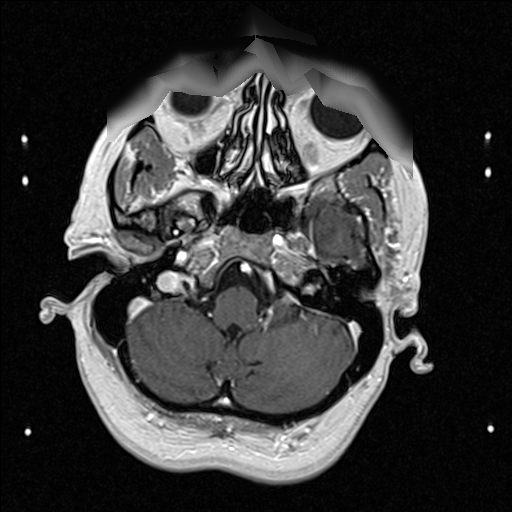
Axial MRI of the head at 1.5 T in a 54-year-old female patient, acquired for Gamma Knife radiosurgery planning. The patient's right is on the left of the image.
Post-gadolinium T1-weighted, slice 32 of 120 (counted upward, 1.5 mm apart).
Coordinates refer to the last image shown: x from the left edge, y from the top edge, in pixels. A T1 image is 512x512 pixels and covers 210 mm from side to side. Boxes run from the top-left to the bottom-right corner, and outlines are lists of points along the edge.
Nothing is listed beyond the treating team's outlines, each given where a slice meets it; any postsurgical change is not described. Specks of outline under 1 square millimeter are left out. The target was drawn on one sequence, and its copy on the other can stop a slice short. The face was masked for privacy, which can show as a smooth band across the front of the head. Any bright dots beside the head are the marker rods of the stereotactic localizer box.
Vestibular schwannoma on the left, 2 parts, box left=282, top=294, right=294, bottom=304; box left=303, top=285, right=314, bottom=293. It is bright after contrast. This is the lowest slice with a tumor outline.
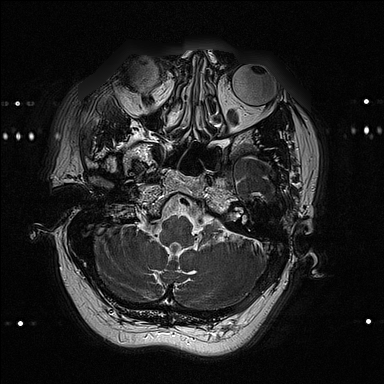
The matching T2-weighted 3D turbo spin-echo slice (17 of 40).
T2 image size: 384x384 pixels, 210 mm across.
Tumor: box left=211, top=218, right=228, bottom=228. It measures 9.5 x 4.7 mm on this slice (longest diameter and the width at right angles to it). Its signal is lower than that of CSF on this sequence.
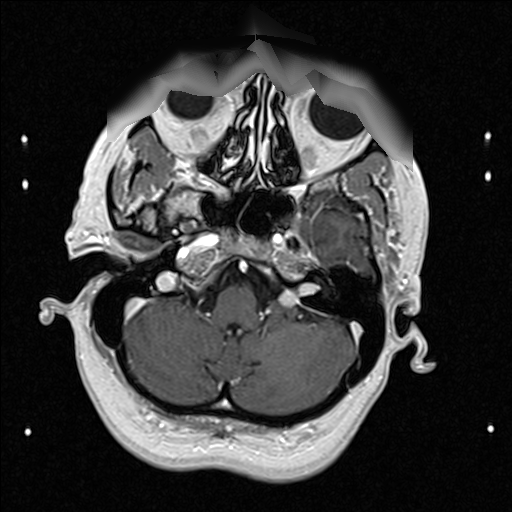
Slice 33 of 120, post-gadolinium T1-weighted.
Tumor: outline [279, 301], [279, 299], [284, 292], [289, 291], [296, 292], [300, 286], [303, 284], [313, 284], [317, 285], [318, 288], [314, 294], [301, 297], [295, 305], [290, 307], [283, 306]. It measures 17 x 7.3 mm on this slice (longest diameter and the width at right angles to it).
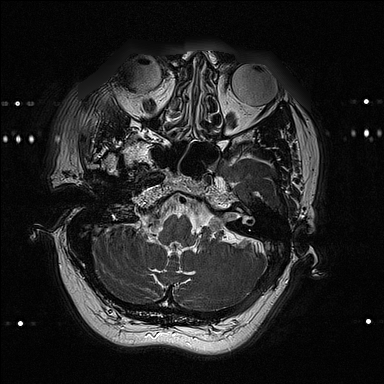
The matching T2-weighted 3D turbo spin-echo slice (18 of 40).
Tumor: outline [238, 214], [238, 215], [236, 219], [226, 222], [223, 227], [218, 230], [213, 230], [209, 226], [209, 224], [211, 219], [215, 216], [222, 215], [227, 212], [235, 212]. It measures 17 x 8 mm on this slice (longest diameter and the width at right angles to it). Compared with the bright fluid it appears gray.
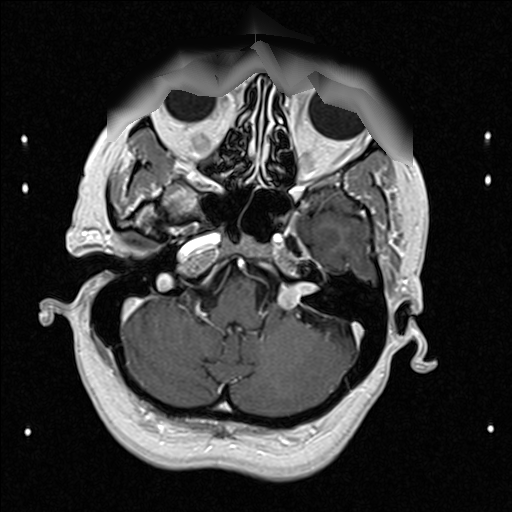
Slice 34 of 120, post-gadolinium T1-weighted.
Tumor: box left=278, top=282, right=318, bottom=309. It measures 18 x 9 mm on this slice (longest diameter and the width at right angles to it). The lesion enhances fairly homogeneously.
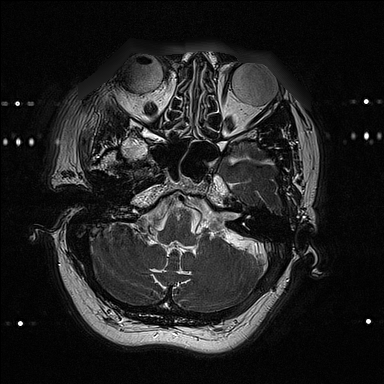
The matching T2-weighted 3D turbo spin-echo slice (19 of 40).
Tumor: box left=208, top=211, right=236, bottom=231. It measures 17 x 10 mm on this slice (longest diameter and the width at right angles to it). Compared with the bright fluid it appears gray.
Largest axial size 18 x 9 mm, craniocaudal extent 12 mm, volume 0.85 cm³ (from the T1 outlines on all slices).